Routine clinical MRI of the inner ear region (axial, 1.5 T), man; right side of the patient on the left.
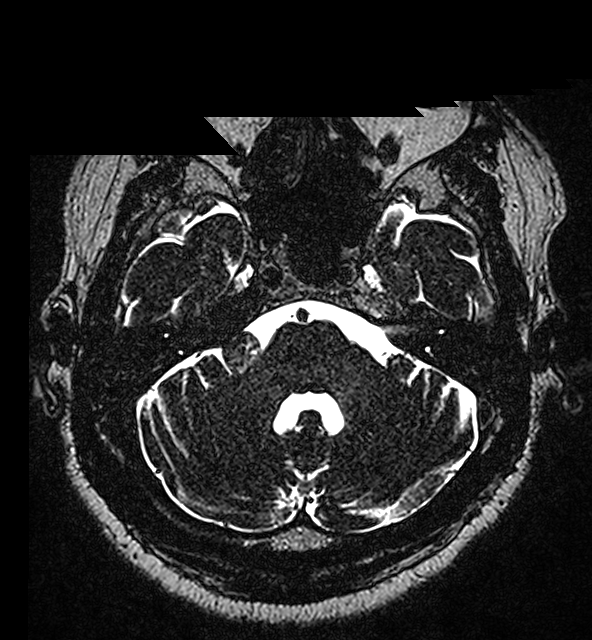
Slice 46 of 72, heavily T2-weighted (0.6 mm spacing, numbered from below).
Findings:
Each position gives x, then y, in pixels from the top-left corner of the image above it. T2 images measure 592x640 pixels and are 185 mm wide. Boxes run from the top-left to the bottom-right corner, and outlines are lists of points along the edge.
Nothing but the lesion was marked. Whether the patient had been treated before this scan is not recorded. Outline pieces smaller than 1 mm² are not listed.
Vestibular schwannoma (acoustic neuroma) on the right, outline (249,331), (240,330), (232,335), (223,347), (223,358), (225,360), (226,367), (229,368), (234,377), (243,375), (261,353), (261,345), (258,338). On this slice it is 15 mm along its longest axis and 12 mm across. Compared with the bright fluid it appears gray.
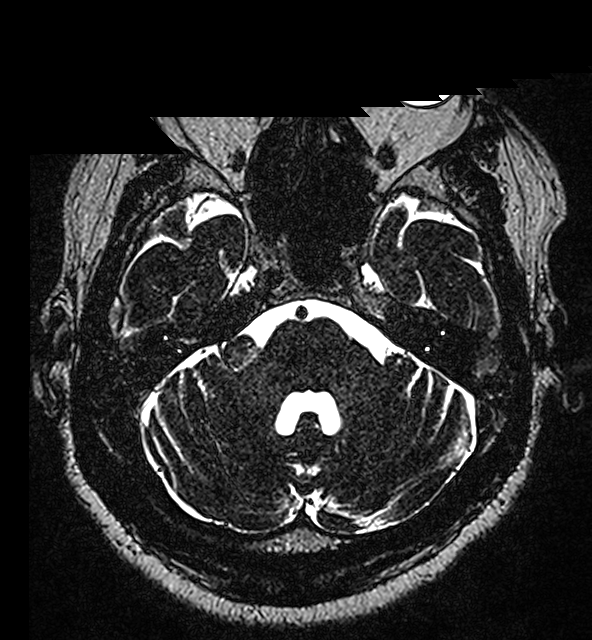
Slice 48 of 72, 1.2 mm higher.
The tumor on this image: outline (251,336), (240,335), (226,344), (224,350), (224,358), (226,360), (226,363), (232,369), (238,369), (243,367), (254,358), (255,340). On this slice it is 12 mm along its longest axis and 9.7 mm across. It is darker than the cerebrospinal fluid.
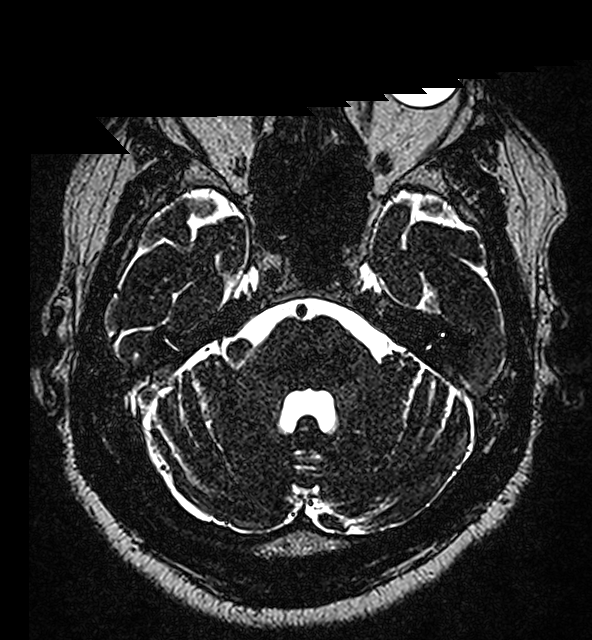
Slice 50 of 72, 1.2 mm higher.
The tumor on this image: outline (245,338), (238,338), (238,340), (231,342), (228,345), (228,347), (226,348), (226,354), (231,359), (231,361), (239,362), (244,360), (245,350), (251,347), (251,342). On this slice it is 8.6 mm along its longest axis and 7 mm across.
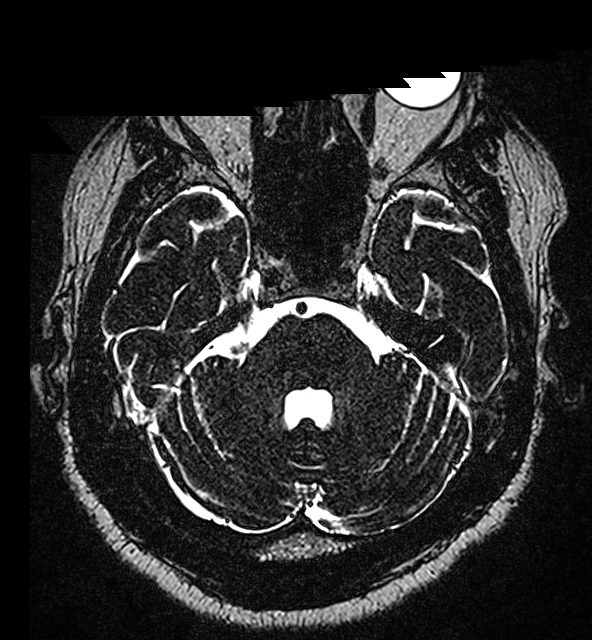
Slice 52 of 72, 1.2 mm higher.
The tumor on this image: box (x1=229 y1=341 x2=250 y2=354). On this slice it is 6.9 mm along its longest axis and 4.1 mm across. The tumor's outline ends on this slice.
Summary:
These levels pass through the upper part of the tumor, which is 13 mm tall in all.